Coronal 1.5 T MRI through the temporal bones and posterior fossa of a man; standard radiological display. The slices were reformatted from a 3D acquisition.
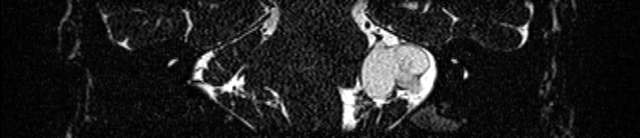
T2-weighted, slice 60 of 100 (counted from the front, 0.4 mm apart).
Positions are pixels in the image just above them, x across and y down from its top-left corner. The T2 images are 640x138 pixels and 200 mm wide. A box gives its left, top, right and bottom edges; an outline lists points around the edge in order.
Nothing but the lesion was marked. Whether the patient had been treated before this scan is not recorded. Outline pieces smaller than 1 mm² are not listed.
Left acoustic neuroma (vestibular schwannoma): outline (363,53), (361,57), (363,63), (359,66), (359,83), (365,93), (387,95), (404,91), (406,94), (420,94), (422,91), (420,77), (428,70), (429,65), (423,47), (390,46), (383,41), (375,41), (374,47). On this slice it is 23 mm along its longest axis and 22 mm across.
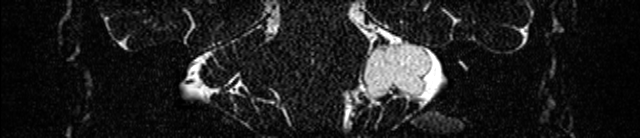
Slice 63 of 100, 1.2 mm further back.
Tumor: outline (426,47), (399,44), (381,46), (366,53), (367,62), (362,67), (364,72), (361,83), (367,94), (383,95), (388,92), (401,92), (412,96), (423,96), (425,83), (422,78), (431,70), (431,56), (427,53). On this slice it is 24 mm along its longest axis and 22 mm across.
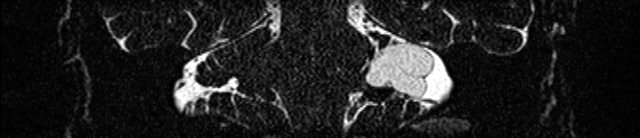
Slice 66 of 100, 1.2 mm further back.
Tumor: outline (369,54), (371,62), (365,67), (363,76), (366,86), (374,88), (376,92), (396,92), (408,98), (423,97), (426,90), (425,77), (433,70), (433,56), (428,54), (427,47), (396,44), (377,48). On this slice it is 23 mm along its longest axis and 20 mm across.
These levels pass through the middle part of the tumor, which measures 29 mm from front to back in all.